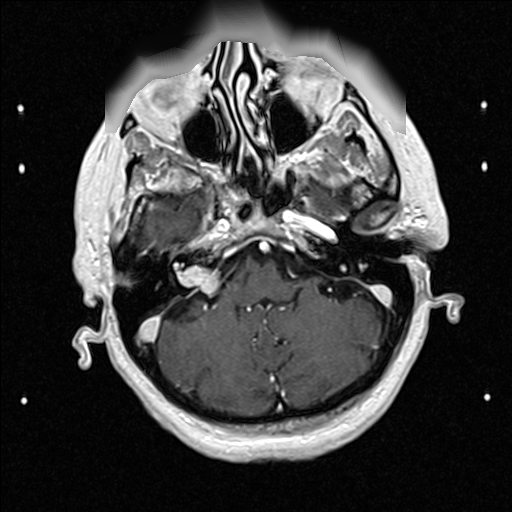
Axial MRI of the head at 1.5 T in a 68-year-old female patient, acquired for Gamma Knife radiosurgery planning. The patient's right is on the left of the image.
Contrast-enhanced T1-weighted image, slice 37/120 from the bottom; slice spacing 1.5 mm.
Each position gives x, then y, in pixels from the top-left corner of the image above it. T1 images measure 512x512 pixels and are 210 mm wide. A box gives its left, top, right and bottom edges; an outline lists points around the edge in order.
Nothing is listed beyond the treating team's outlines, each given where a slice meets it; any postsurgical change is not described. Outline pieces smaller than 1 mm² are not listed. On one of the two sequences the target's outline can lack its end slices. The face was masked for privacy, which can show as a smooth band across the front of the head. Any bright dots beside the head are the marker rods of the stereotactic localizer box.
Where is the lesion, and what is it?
On the patient's right side there is a vestibular schwannoma: box x1=177, y1=265, x2=220, y2=293. Longest in-plane diameter 18 mm, perpendicular width 11 mm. It is bright after contrast.
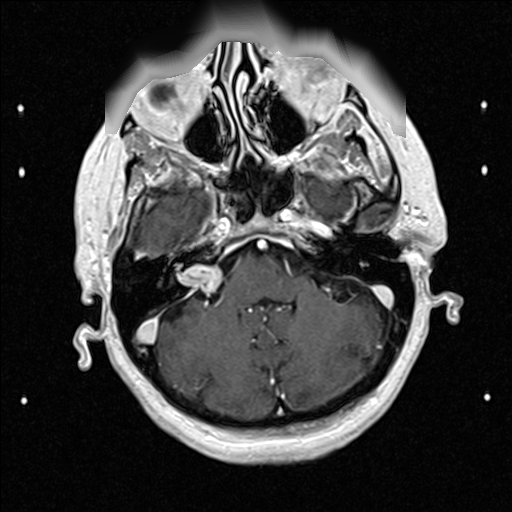
Contrast-enhanced T1-weighted, one slice higher (38/120).
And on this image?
The tumor on this image: box x1=176, y1=264, x2=222, y2=294. Longest in-plane diameter 19 mm, perpendicular width 12 mm.
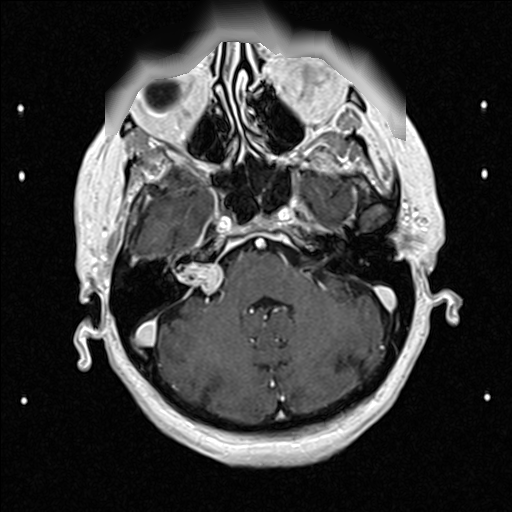
Contrast-enhanced T1-weighted, one slice higher (39/120).
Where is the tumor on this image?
The tumor on this image: box x1=176, y1=262, x2=224, y2=294. Longest in-plane diameter 20 mm, perpendicular width 13 mm. The lesion enhances.
These levels pass through the middle part of the tumor, which is 12 mm tall in all.